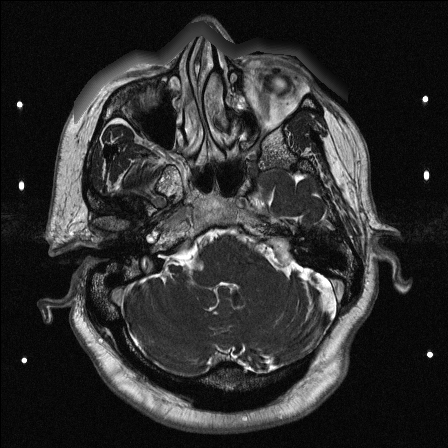
Stereotactic planning MRI (1.5 T), axial, 62-year-old female patient. Standard radiological display.
Thin-slice T2-weighted CISS image, slice 24/80 from the bottom; slice spacing 1.5 mm.
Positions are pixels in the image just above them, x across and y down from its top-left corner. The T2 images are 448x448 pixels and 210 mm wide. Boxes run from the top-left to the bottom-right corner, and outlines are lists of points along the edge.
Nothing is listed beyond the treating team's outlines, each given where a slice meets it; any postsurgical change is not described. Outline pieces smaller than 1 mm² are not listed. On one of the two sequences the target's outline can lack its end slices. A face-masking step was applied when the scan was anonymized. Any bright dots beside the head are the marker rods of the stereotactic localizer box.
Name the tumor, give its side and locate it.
On the patient's left side there is a vestibular schwannoma (acoustic neuroma): box {"x1": 270, "y1": 238, "x2": 293, "y2": 264}. Longest in-plane diameter 14 mm, perpendicular width 9.3 mm.
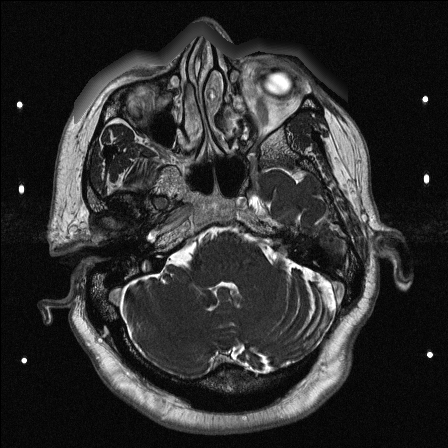
Thin-slice T2-weighted CISS, one slice higher (25/80).
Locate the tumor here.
Tumor: box {"x1": 271, "y1": 240, "x2": 289, "y2": 259}. Longest in-plane diameter 11 mm, perpendicular width 6.3 mm. Compared with the bright fluid it appears gray.
These levels pass through the upper part of the tumor, which is 12 mm tall in all.